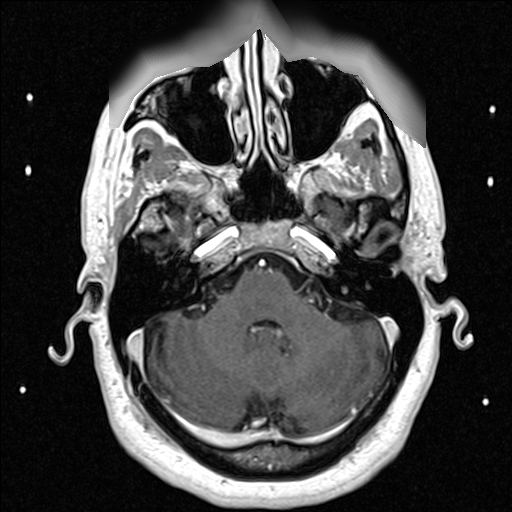
MRI through the posterior fossa, axial plane, 1.5 T. 47-year-old woman; planning study for stereotactic radiosurgery. Anterior is up and the patient's left is on the viewer's right.
Slice 40 of 120, contrast-enhanced T1-weighted 3D gradient-echo (1.5 mm spacing, numbered from below).
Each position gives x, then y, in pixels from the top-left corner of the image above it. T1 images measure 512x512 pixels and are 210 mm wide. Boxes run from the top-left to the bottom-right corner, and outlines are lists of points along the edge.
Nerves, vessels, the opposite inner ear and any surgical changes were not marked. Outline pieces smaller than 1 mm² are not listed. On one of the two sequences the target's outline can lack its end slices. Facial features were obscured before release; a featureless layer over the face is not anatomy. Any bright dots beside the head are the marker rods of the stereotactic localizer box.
Right cochlea: 2 parts, box (x1=179 y1=268 x2=185 y2=275); box (x1=187 y1=269 x2=191 y2=274).
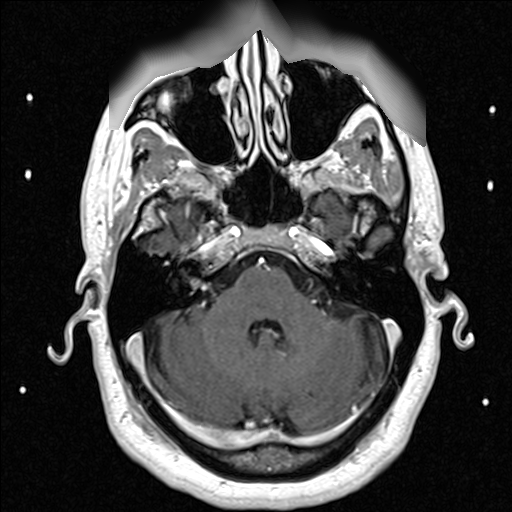
Slice 41 of 120, contrast-enhanced T1-weighted 3D gradient-echo.
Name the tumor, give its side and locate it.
Vestibular schwannoma on the right, box (x1=191 y1=278 x2=205 y2=289). Longest in-plane diameter 5.9 mm, perpendicular width 4.5 mm. This is the lowest slice with a tumor outline.
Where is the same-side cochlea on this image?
Right cochlea: 2 parts, box (x1=178 y1=267 x2=185 y2=277); box (x1=186 y1=268 x2=191 y2=273).
These levels pass through the lower part of the tumor, which is 6 mm tall in all.
At their closest over all slices, the outlines of the tumor and the cochlea are 2.6 mm apart.